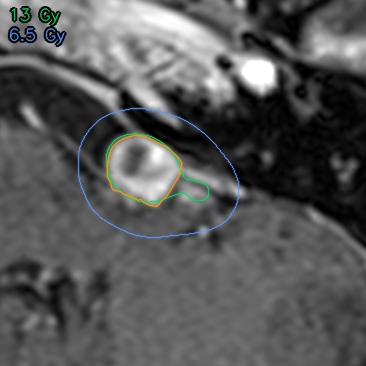
Gamma Knife treatment plan for a 68-year-old woman, shown on enlarged axial MRI (50 mm across). The patient's right is on the left of the image.
Contrast-enhanced T1-weighted, lower part of the target.
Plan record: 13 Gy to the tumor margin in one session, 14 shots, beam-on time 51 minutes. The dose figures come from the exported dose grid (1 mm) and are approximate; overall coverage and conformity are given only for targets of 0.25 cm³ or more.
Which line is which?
Orange: the target, a left acoustic neuroma (vestibular schwannoma). Green: the 13 Gy prescription isodose line. Blue: the 6.5 Gy line, half the prescription. On this slice about 97% of the target is inside the prescription isodose.
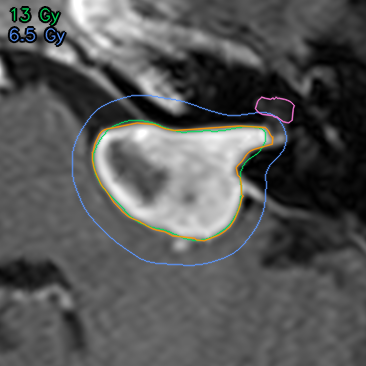
Level of the largest cross-section, contrast-enhanced T1-weighted.
Pink: the left cochlea. On this slice about 97% of the target is inside the prescription isodose.
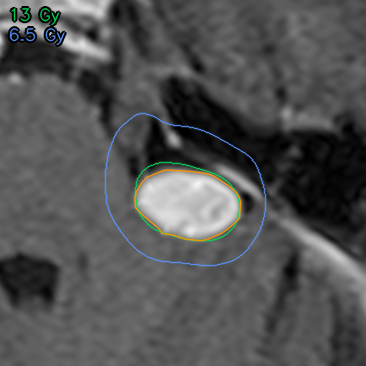
Upper level, contrast-enhanced T1-weighted.
Here practically all of the target lies within the prescription isodose.
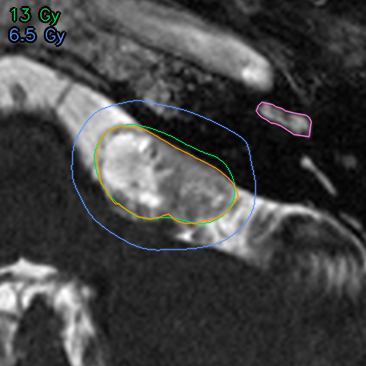
Thin-slice T2-weighted CISS, level of the cochlea.
Here practically all of the target lies within the prescription isodose. On this slice the 6.5 Gy line does not reach the cochlea.
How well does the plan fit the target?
Target 2.6 cm³; prescription isodose volume 2.8 cm³; coverage ~97%; selectivity ~0.91; Paddick conformity index ~0.89; gradient index ~2.5; maximum dose ~27 Gy (prescription at the 48% isodose).
Whole-cochlea dose: mean ~4 Gy, maximum ~7.3 Gy.